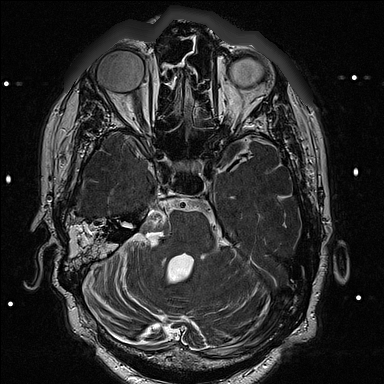
Axial MRI of the head at 1.5 T in a 43-year-old man, acquired for Gamma Knife radiosurgery planning. The patient's right is on the left of the image.
High-resolution T2-weighted image, slice 26/40 from the bottom; slice spacing 1.5 mm.
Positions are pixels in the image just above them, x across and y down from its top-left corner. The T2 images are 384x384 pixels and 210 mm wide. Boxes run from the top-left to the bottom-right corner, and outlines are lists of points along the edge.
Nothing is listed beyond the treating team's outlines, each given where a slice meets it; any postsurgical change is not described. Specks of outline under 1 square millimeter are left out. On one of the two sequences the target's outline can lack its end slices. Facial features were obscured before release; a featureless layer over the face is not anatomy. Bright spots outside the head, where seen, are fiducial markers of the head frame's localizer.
On the patient's right side there is an acoustic neuroma (vestibular schwannoma): outline (168,217), (171,226), (170,233), (167,237), (161,232), (148,233), (145,236), (140,232), (140,228), (144,220), (154,211), (160,211), (165,213). It measures 18 x 16 mm on this slice (longest diameter and the width at right angles to it).
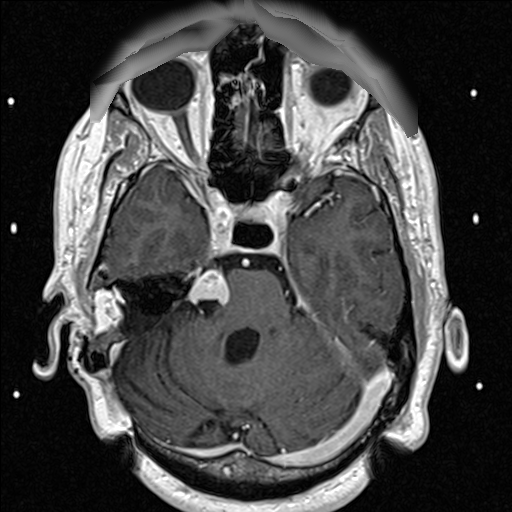
The matching T1-weighted with contrast slice (62 of 120).
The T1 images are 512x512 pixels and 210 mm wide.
Tumor: outline (227,279), (226,280), (230,291), (229,300), (224,306), (217,299), (199,300), (196,304), (188,299), (189,293), (194,283), (207,270), (216,271), (222,274). It measures 18 x 16 mm on this slice (longest diameter and the width at right angles to it). It is bright after contrast.
This level passes through the upper part of the tumor, which is 24 mm tall in all.